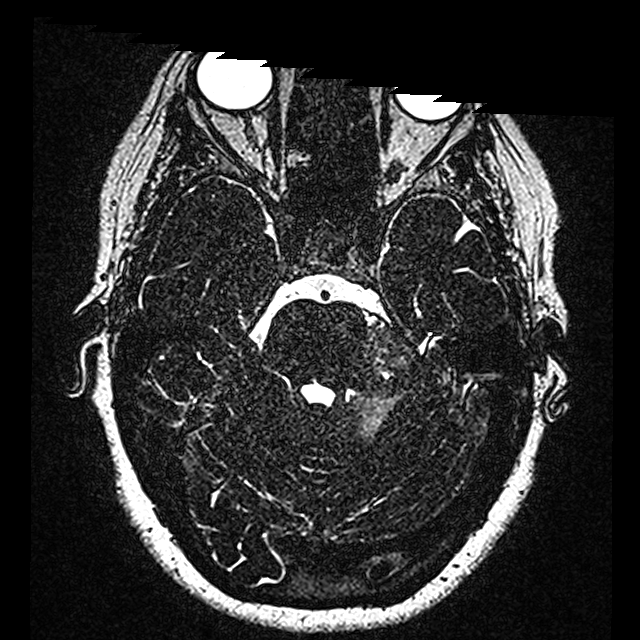
Axial 1.5 T MRI through the temporal bones and posterior fossa of a woman; standard radiological display.
Slice 53 of 72, high-resolution T2-weighted (SPACE) (0.6 mm spacing, numbered from below).
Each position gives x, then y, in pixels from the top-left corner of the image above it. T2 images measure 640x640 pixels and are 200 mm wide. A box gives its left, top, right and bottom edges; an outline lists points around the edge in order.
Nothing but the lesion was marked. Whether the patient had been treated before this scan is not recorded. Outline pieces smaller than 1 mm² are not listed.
On the patient's left side there is an acoustic neuroma (vestibular schwannoma): outline (367, 331), (364, 341), (364, 356), (367, 363), (386, 370), (399, 370), (414, 363), (416, 351), (406, 339), (394, 333), (393, 329), (381, 328). Longest in-plane diameter 18 mm, perpendicular width 13 mm. It is darker than the cerebrospinal fluid.
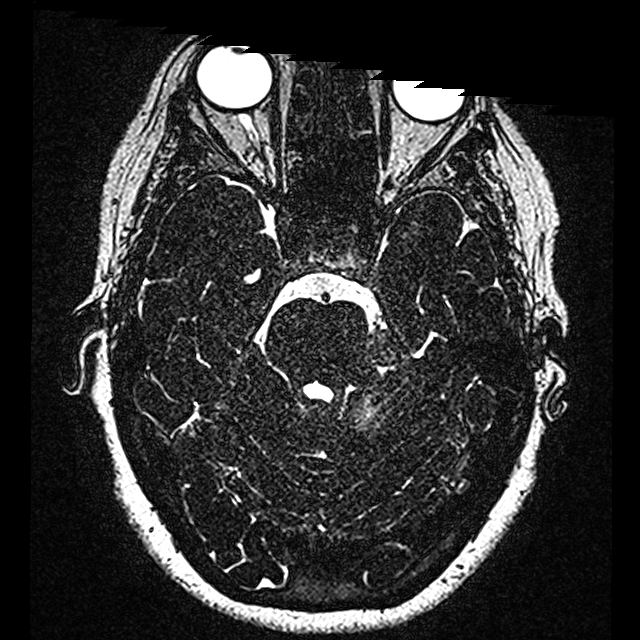
1.2 mm higher: slice 55/72.
Tumor: outline (369, 335), (367, 341), (367, 354), (370, 359), (370, 364), (378, 364), (380, 366), (392, 366), (401, 360), (401, 347), (393, 335), (385, 332), (379, 332), (374, 335). Longest in-plane diameter 13 mm, perpendicular width 12 mm.
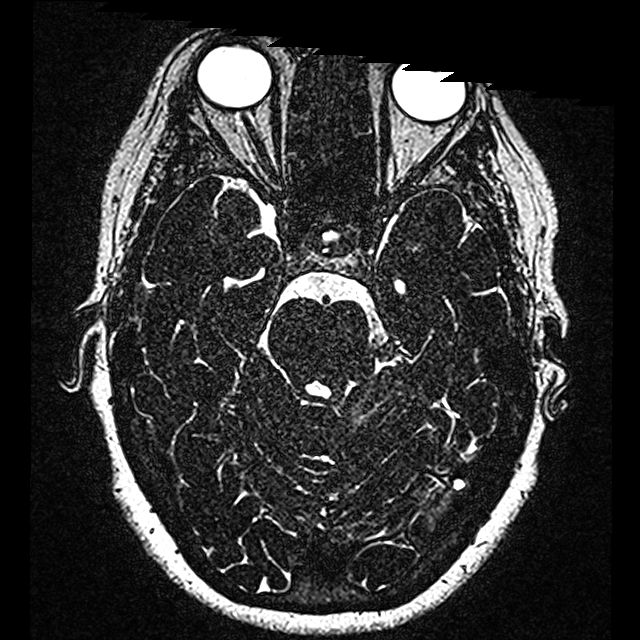
1.2 mm higher: slice 57/72.
Tumor: outline (379, 346), (377, 349), (377, 356), (378, 356), (380, 361), (390, 361), (390, 360), (392, 360), (392, 358), (394, 357), (394, 355), (396, 353), (396, 346), (394, 344), (383, 344), (383, 345). Longest in-plane diameter 6.8 mm, perpendicular width 5.9 mm.
These levels pass through the upper part of the tumor, which is 19 mm tall in all.